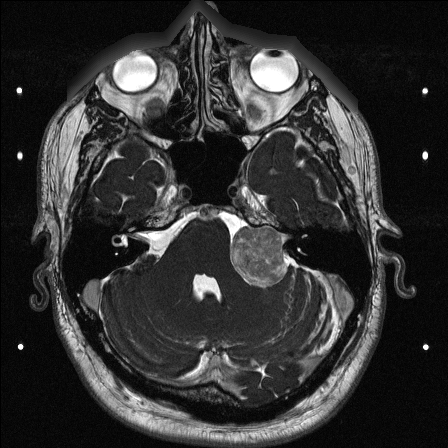
Axial MRI of the head at 1.5 T in a 51-year-old male patient, acquired for Gamma Knife radiosurgery planning. The patient's right is on the left of the image.
High-resolution T2-weighted (CISS), slice 37 of 80 (counted upward, 1.5 mm apart).
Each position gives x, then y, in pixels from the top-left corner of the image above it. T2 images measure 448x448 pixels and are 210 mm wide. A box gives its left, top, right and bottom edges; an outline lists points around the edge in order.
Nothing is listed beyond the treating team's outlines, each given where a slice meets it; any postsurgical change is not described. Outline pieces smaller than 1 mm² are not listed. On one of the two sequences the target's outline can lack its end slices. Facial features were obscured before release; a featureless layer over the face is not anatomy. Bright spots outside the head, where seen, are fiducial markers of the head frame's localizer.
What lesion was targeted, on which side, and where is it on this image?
Acoustic neuroma (vestibular schwannoma) on the left, outline [278, 282], [265, 288], [253, 286], [243, 279], [235, 270], [230, 258], [230, 245], [243, 227], [268, 226], [285, 237], [284, 258], [287, 271]. Longest in-plane diameter 31 mm, perpendicular width 28 mm. It is darker than the cerebrospinal fluid.
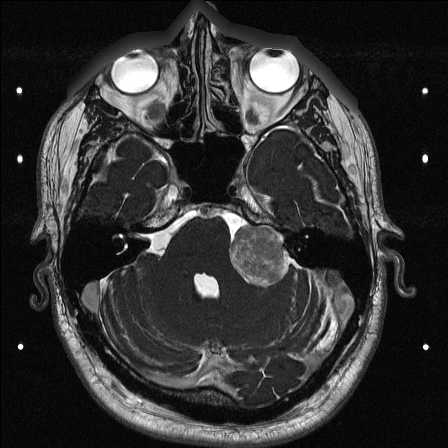
Slice 38 of 80, high-resolution T2-weighted (CISS).
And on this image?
Schwannoma, outline [281, 280], [267, 287], [253, 285], [245, 281], [233, 267], [229, 257], [229, 247], [243, 226], [266, 226], [281, 235], [289, 266]. Longest in-plane diameter 31 mm, perpendicular width 27 mm. It is darker than the cerebrospinal fluid.
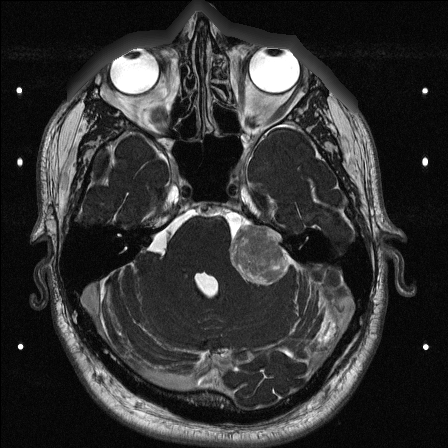
Slice 39 of 80, high-resolution T2-weighted (CISS).
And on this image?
Schwannoma, outline [287, 272], [278, 280], [267, 285], [248, 282], [231, 263], [231, 242], [237, 232], [247, 225], [259, 226], [273, 230], [281, 238], [280, 244], [288, 264]. Longest in-plane diameter 30 mm, perpendicular width 26 mm.
These levels pass through the middle part of the tumor, which is 26 mm tall in all.